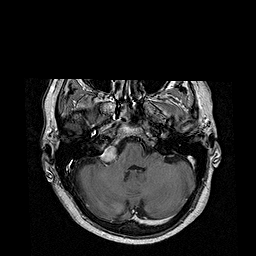
Axial 1 T MRI through the temporal bones and posterior fossa of a female patient; standard radiological display.
Contrast-enhanced T1-weighted, slice 21 of 90 (counted upward, 2 mm apart).
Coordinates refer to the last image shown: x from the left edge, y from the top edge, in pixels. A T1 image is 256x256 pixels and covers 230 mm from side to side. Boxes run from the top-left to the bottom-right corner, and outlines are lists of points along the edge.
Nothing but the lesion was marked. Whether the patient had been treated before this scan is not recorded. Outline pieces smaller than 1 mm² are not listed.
There is a right-sided vestibular schwannoma (acoustic neuroma), 2 parts, box (x1=100 y1=145 x2=119 y2=164); box (x1=94 y1=144 x2=101 y2=149). It enhances unevenly, with darker areas inside.
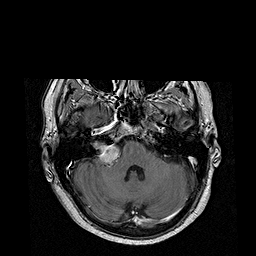
2 mm higher: slice 22/90.
The tumor on this image: box (x1=91 y1=141 x2=122 y2=167). It measures 30 x 24 mm on this slice (longest diameter and the width at right angles to it). Enhancement is heterogeneous, with some poorly enhancing parts.
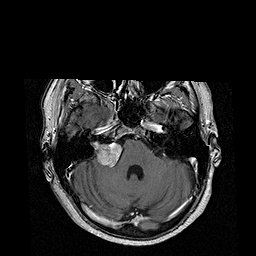
2 mm higher: slice 23/90.
The tumor on this image: box (x1=91 y1=141 x2=123 y2=168). It measures 31 x 26 mm on this slice (longest diameter and the width at right angles to it). Enhancement is heterogeneous, with some poorly enhancing parts.
Largest axial size 31 x 26 mm, craniocaudal extent 28 mm, volume 7.8 cm³ (from the T1 outlines on all slices).